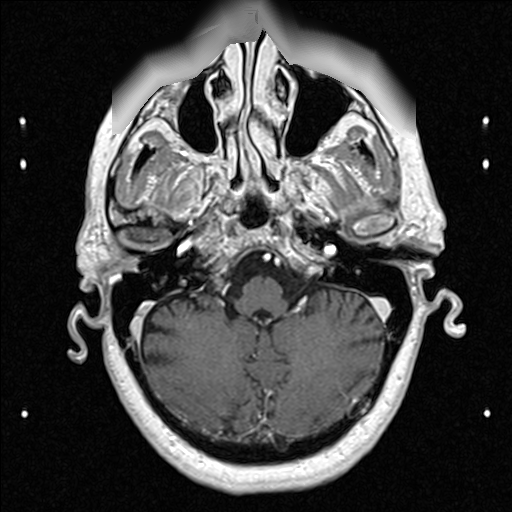
Stereotactic planning MRI (1.5 T), axial, 76-year-old woman. Standard radiological display.
T1-weighted with contrast image, slice 33/120 from the bottom; slice spacing 1.5 mm.
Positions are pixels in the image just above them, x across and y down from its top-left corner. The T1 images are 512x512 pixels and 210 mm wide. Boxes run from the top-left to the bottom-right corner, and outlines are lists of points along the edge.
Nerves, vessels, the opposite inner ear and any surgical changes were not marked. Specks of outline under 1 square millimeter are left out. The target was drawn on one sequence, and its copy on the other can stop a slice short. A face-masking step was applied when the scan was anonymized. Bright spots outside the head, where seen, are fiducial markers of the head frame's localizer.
Right vestibular schwannoma: box {"left": 214, "top": 278, "right": 225, "bottom": 287}. Longest in-plane diameter 4.2 mm, perpendicular width 3.6 mm. The tumor's outline begins on this slice and continues upward.
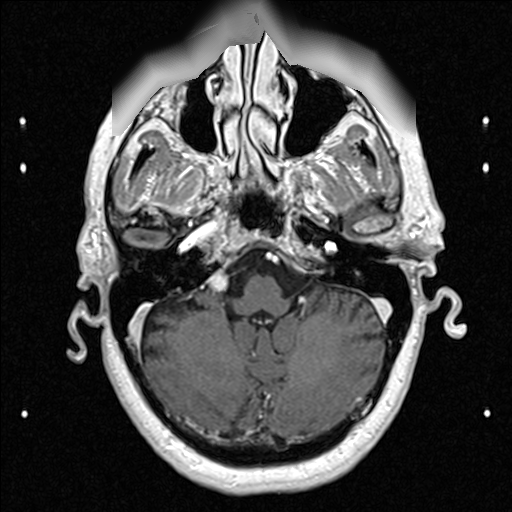
Slice 34 of 120, T1-weighted with contrast.
Schwannoma, outline [215,275], [220,274], [225,276], [227,279], [227,285], [225,290], [220,291], [214,290], [211,286], [210,283]. Longest in-plane diameter 7.3 mm, perpendicular width 7.1 mm. Enhancement is strong and mostly uniform.
These levels pass through the lower part of a right vestibular schwannoma that spans 16 mm from bottom to top.